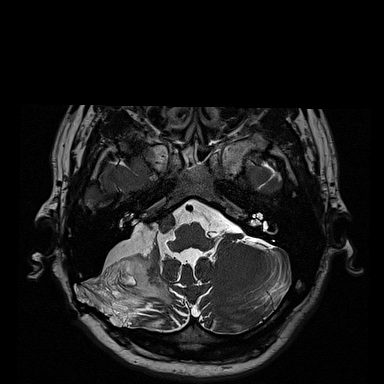
Axial 3 T MRI through the temporal bones and posterior fossa of a male patient; standard radiological display.
High-resolution T2-weighted (SPACE) image, slice 22/60 from the bottom; slice spacing 0.5 mm.
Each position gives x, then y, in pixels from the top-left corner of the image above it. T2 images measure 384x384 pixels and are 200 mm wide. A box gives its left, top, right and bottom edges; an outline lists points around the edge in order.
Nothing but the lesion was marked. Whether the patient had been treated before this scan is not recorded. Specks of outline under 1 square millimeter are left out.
Vestibular schwannoma on the right, outline (x=172, y=213), (x=169, y=213), (x=165, y=218), (x=163, y=218), (x=161, y=220), (x=156, y=220), (x=155, y=221), (x=156, y=223), (x=158, y=223), (x=158, y=231), (x=159, y=232), (x=162, y=232), (x=163, y=234), (x=166, y=234), (x=176, y=227), (x=177, y=222), (x=175, y=221), (x=175, y=217), (x=173, y=216). On this slice it is 12 mm along its longest axis and 11 mm across. It is darker than the cerebrospinal fluid.
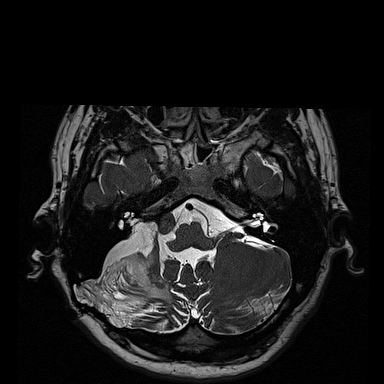
Slice 24 of 60, 1 mm higher.
The tumor on this image: outline (x=172, y=212), (x=168, y=212), (x=160, y=219), (x=157, y=219), (x=154, y=221), (x=157, y=224), (x=158, y=231), (x=163, y=235), (x=170, y=232), (x=175, y=227), (x=174, y=215). On this slice it is 13 mm along its longest axis and 11 mm across.
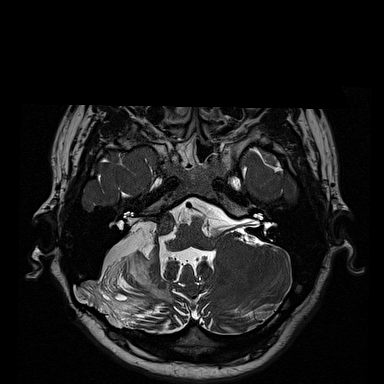
Slice 26 of 60, 1 mm higher.
The tumor on this image: outline (x=175, y=224), (x=173, y=214), (x=170, y=211), (x=158, y=215), (x=156, y=217), (x=143, y=218), (x=142, y=220), (x=157, y=222), (x=156, y=232), (x=159, y=235), (x=165, y=235), (x=169, y=233), (x=173, y=229). On this slice it is 17 mm along its longest axis and 13 mm across. Its signal is lower than that of CSF on this sequence.
These levels pass through the lower part of the tumor, which is 14 mm tall in all.